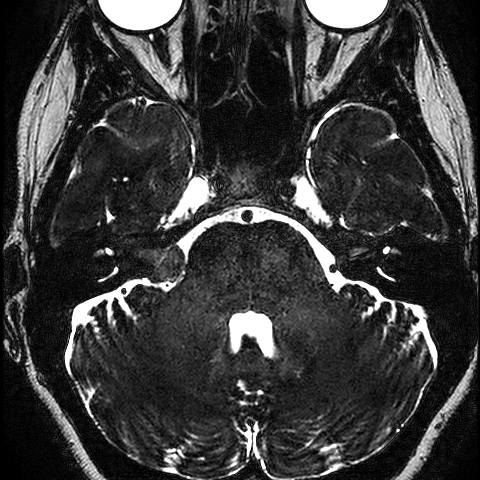
Routine MRI of the internal auditory meatuses and cerebellopontine angles, axial plane, 3 T, woman. The patient's left is on the viewer's right.
Slice 33 of 50, high-resolution T2-weighted (DRIVE) (0.5 mm spacing, numbered from below).
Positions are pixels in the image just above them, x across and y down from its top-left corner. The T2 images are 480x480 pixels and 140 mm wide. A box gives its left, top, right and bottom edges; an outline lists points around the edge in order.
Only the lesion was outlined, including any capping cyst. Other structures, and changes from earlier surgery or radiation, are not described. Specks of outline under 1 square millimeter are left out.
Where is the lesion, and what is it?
On the patient's right side there is a vestibular schwannoma: box (x1=133 y1=245 x2=184 y2=284). It measures 15 x 12 mm on this slice (longest diameter and the width at right angles to it). Its signal is lower than that of CSF on this sequence.
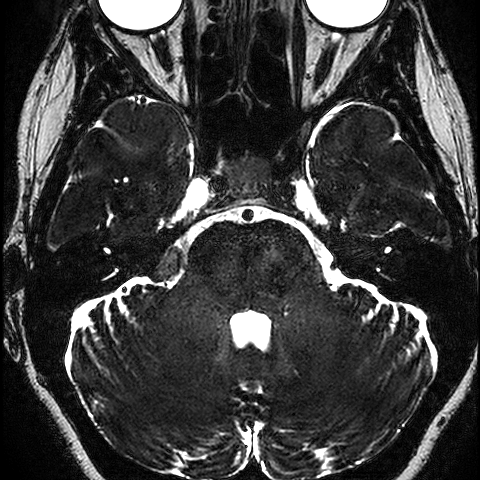
1 mm higher: slice 35/50.
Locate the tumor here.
The tumor on this image: box (x1=149 y1=247 x2=183 y2=283). It measures 13 x 7 mm on this slice (longest diameter and the width at right angles to it).
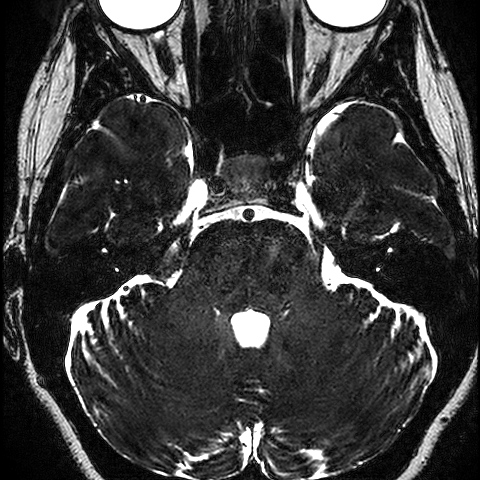
1 mm higher: slice 37/50.
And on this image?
The tumor on this image: box (x1=150 y1=242 x2=181 y2=281). It measures 13 x 6.4 mm on this slice (longest diameter and the width at right angles to it).
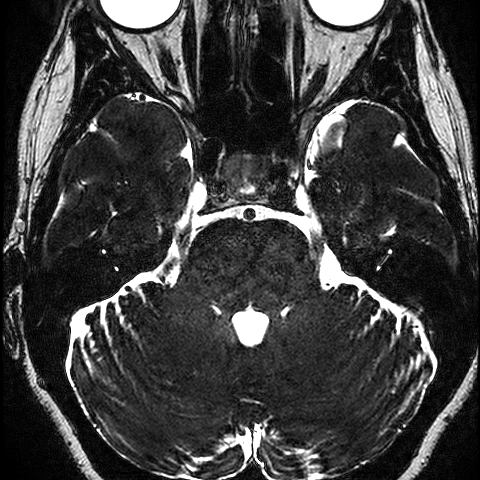
1 mm higher: slice 39/50.
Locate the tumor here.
The tumor on this image: outline (174,251), (169,252), (166,263), (158,271), (156,275), (156,278), (160,282), (165,282), (168,276), (174,275), (174,271), (180,260), (180,257), (177,256). It measures 9.9 x 4.7 mm on this slice (longest diameter and the width at right angles to it).
These levels pass through the upper part of the tumor, which is 12 mm tall in all.